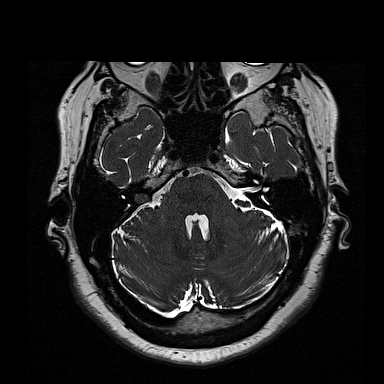
Routine clinical MRI of the inner ear region (axial, 3 T), woman; right side of the patient on the left.
High-resolution T2-weighted (SPACE), slice 41 of 60 (counted upward, 0.5 mm apart).
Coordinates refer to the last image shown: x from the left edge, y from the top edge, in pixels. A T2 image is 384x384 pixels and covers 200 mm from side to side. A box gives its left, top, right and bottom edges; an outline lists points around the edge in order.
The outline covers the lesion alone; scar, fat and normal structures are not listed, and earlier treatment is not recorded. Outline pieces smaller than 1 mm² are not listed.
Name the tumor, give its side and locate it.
There is a right-sided vestibular schwannoma, outline (134,199), (137,203), (142,203), (142,202), (148,200), (148,196), (146,194), (136,194), (135,199). Longest in-plane diameter 7.5 mm, perpendicular width 5.3 mm. Compared with the bright fluid it appears gray.
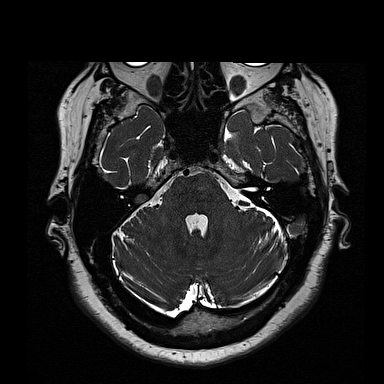
Slice 43 of 60.
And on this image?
The tumor on this image: outline (135,203), (140,204), (145,201), (148,201), (149,197), (146,194), (139,194), (135,199). Longest in-plane diameter 7.8 mm, perpendicular width 5.1 mm.
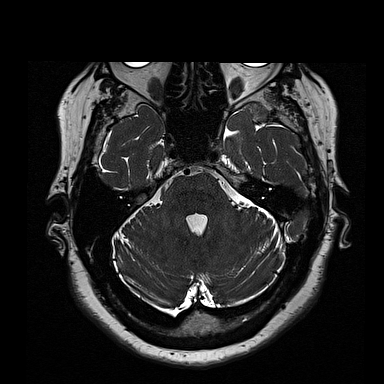
Slice 45 of 60.
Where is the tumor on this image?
The tumor on this image: box (x1=135 y1=193 x2=147 y2=205). Longest in-plane diameter 7.7 mm, perpendicular width 4.7 mm.
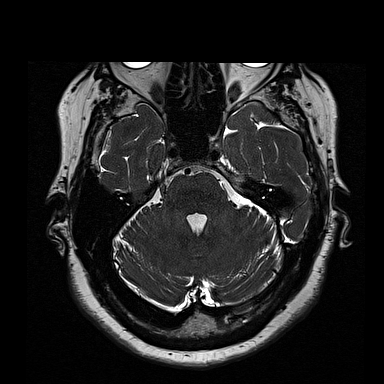
Slice 47 of 60.
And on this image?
The tumor on this image: box (x1=138 y1=195 x2=146 y2=204). Longest in-plane diameter 5.3 mm, perpendicular width 3.6 mm. The tumor's outline ends on this slice.
These levels pass through the upper part of the tumor, which is 8 mm tall in all.